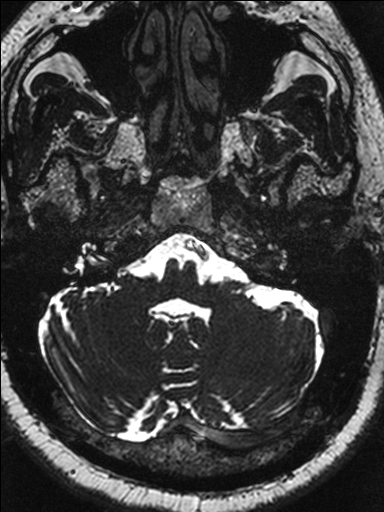
Routine MRI of the internal auditory meatuses and cerebellopontine angles, axial plane, 1.5 T, male patient. The patient's left is on the viewer's right.
Slice 28 of 64, high-resolution T2-weighted (CISS) (0.7 mm spacing, numbered from below).
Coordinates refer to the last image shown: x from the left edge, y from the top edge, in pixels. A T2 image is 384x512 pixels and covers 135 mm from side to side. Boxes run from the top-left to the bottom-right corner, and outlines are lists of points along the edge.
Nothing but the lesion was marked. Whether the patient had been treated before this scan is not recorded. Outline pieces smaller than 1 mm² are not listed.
On the patient's left side there is a vestibular schwannoma: outline [280,256], [279,255], [270,255], [269,257], [265,257], [261,262], [256,264], [255,270], [256,271], [269,270], [270,267], [274,263], [280,261]. Longest in-plane diameter 10 mm, perpendicular width 4.6 mm. This is the lowest slice with a tumor outline.
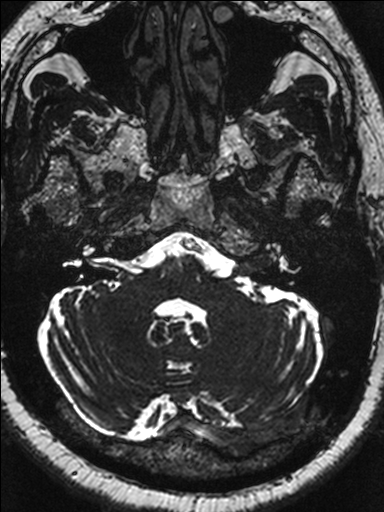
1.4 mm higher: slice 30/64.
The tumor on this image: outline [276,251], [269,250], [266,255], [258,255], [255,257], [247,258], [237,266], [234,266], [234,275], [249,276], [271,267], [276,263], [277,260]. Longest in-plane diameter 17 mm, perpendicular width 6.9 mm. Its signal is lower than that of CSF on this sequence.
These levels pass through the lower part of a left vestibular schwannoma that spans 9.1 mm from bottom to top.